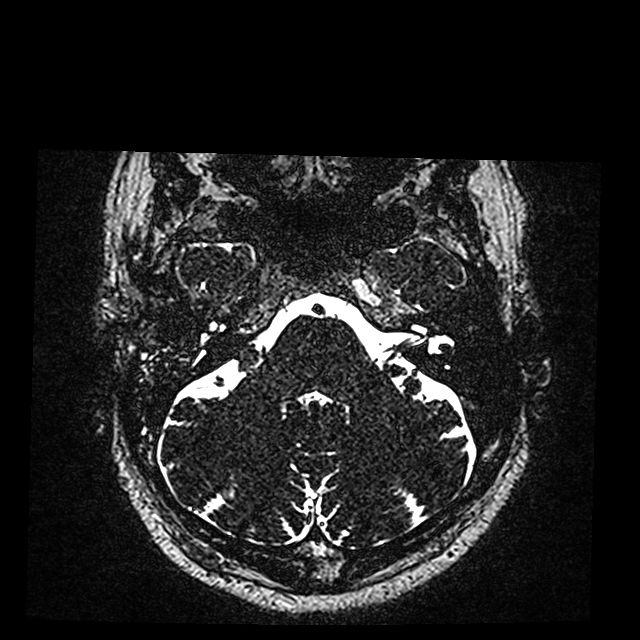
Axial MRI of the internal auditory canals at 1.5 T in a male patient, from routine clinical care. The patient's right is on the left of the image.
Heavily T2-weighted image, slice 28/72 from the bottom; slice spacing 0.6 mm.
Findings:
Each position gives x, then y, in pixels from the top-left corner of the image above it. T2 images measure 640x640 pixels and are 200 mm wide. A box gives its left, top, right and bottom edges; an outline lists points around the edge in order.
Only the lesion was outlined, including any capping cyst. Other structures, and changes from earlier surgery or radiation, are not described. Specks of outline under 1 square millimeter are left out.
There is a right-sided vestibular schwannoma, outline (255 345), (246 345), (238 352), (239 368), (241 370), (246 370), (247 368), (252 366), (257 361), (258 352), (255 349). Longest in-plane diameter 8.9 mm, perpendicular width 6.5 mm. Compared with the bright fluid it appears gray.
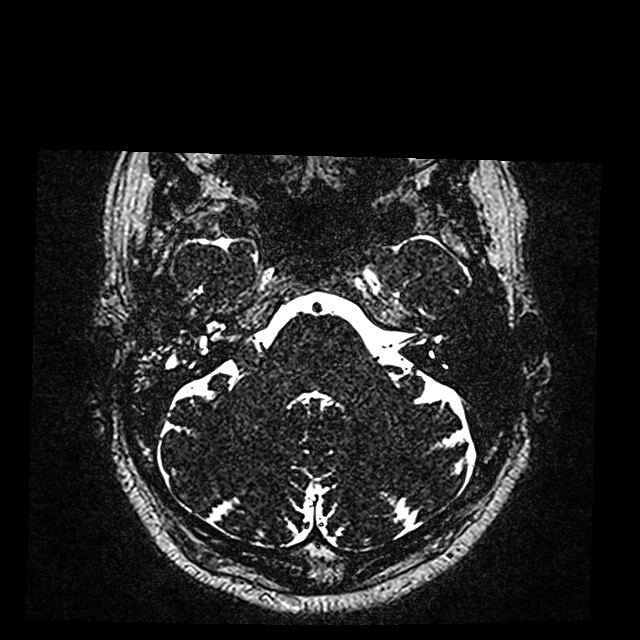
1.2 mm higher: slice 30/72.
The tumor on this image: outline (226 343), (227 353), (233 359), (235 364), (241 371), (243 371), (244 373), (252 373), (259 369), (259 355), (257 353), (255 345), (252 342), (242 340), (240 342). Longest in-plane diameter 13 mm, perpendicular width 9.2 mm. Its signal is lower than that of CSF on this sequence.
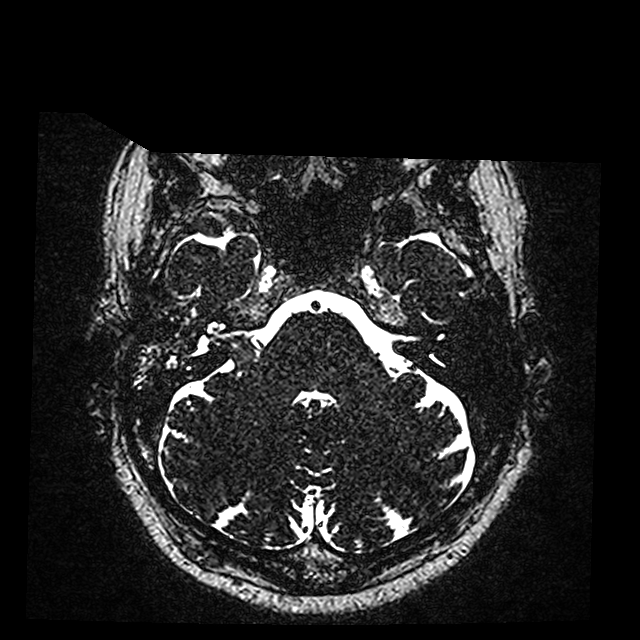
1.2 mm higher: slice 32/72.
The tumor on this image: outline (222 341), (222 349), (226 350), (232 356), (237 367), (244 367), (247 366), (249 363), (251 363), (255 355), (255 350), (254 350), (254 345), (250 339), (240 335), (238 337), (230 337). Longest in-plane diameter 11 mm, perpendicular width 9.4 mm. It is darker than the cerebrospinal fluid.
Summary:
These levels pass through the middle part of the tumor, which is 8.4 mm tall in all.